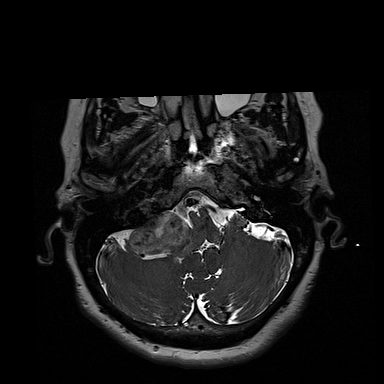
Axial MRI of the internal auditory canals at 3 T in a woman, from routine clinical care. The patient's right is on the left of the image.
High-resolution T2-weighted (SPACE) image, slice 30/88 from the bottom; slice spacing 0.5 mm.
FINDINGS:
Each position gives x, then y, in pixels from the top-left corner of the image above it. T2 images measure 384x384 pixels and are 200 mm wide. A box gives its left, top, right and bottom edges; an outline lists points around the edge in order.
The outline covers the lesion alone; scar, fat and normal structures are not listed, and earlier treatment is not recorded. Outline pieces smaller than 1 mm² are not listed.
Right vestibular schwannoma: box {"left": 127, "top": 206, "right": 192, "bottom": 254}. On this slice it is 35 mm along its longest axis and 28 mm across. Its signal is lower than that of CSF on this sequence.
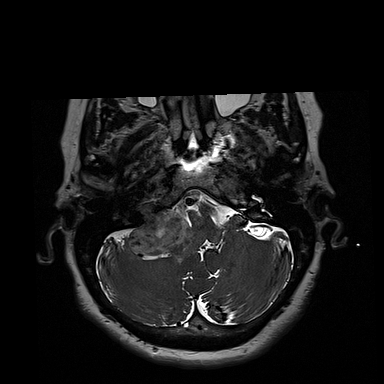
1 mm higher: slice 32/88.
Tumor: box {"left": 128, "top": 204, "right": 195, "bottom": 256}. On this slice it is 36 mm along its longest axis and 30 mm across. Compared with the bright fluid it appears gray.
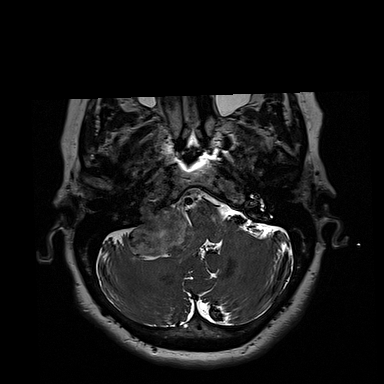
1 mm higher: slice 34/88.
Tumor: box {"left": 130, "top": 203, "right": 194, "bottom": 256}. On this slice it is 34 mm along its longest axis and 30 mm across. Compared with the bright fluid it appears gray.
Impression:
These levels pass through the lower part of the tumor, which is 34 mm tall in all.